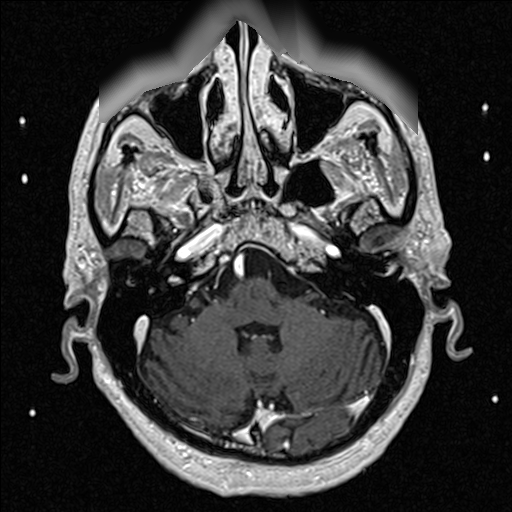
Axial MRI of the head at 1.5 T in a 81-year-old man, acquired for Gamma Knife radiosurgery planning. The patient's right is on the left of the image.
Slice 38 of 160, T1-weighted with contrast (1 mm spacing, numbered from below).
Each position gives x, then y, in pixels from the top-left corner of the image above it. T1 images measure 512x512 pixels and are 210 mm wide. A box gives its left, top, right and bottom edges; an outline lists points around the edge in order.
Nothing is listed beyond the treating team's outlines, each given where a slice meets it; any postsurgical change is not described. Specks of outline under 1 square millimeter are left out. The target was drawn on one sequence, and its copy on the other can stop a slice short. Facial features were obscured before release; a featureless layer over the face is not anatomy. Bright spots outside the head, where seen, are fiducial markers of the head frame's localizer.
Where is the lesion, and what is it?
Vestibular schwannoma on the right, box (x1=169 y1=276 x2=182 y2=284). Longest in-plane diameter 5.6 mm, perpendicular width 2.9 mm. It is bright after contrast. This is the lowest slice with a tumor outline.
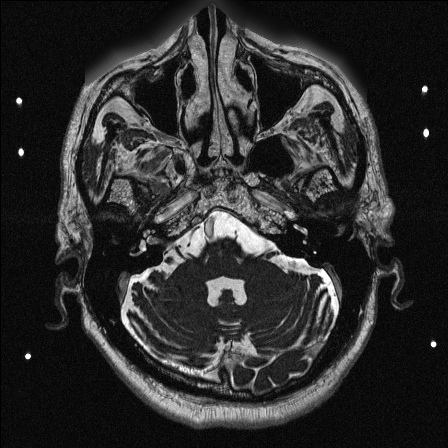
Heavily T2-weighted 3D CISS image at about the same level (slice 35 of 80).
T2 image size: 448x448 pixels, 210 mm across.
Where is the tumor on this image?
Tumor: outline (167,245), (162,247), (158,244), (148,242), (148,240), (150,236), (161,238), (167,241). Longest in-plane diameter 9.5 mm, perpendicular width 3.7 mm.
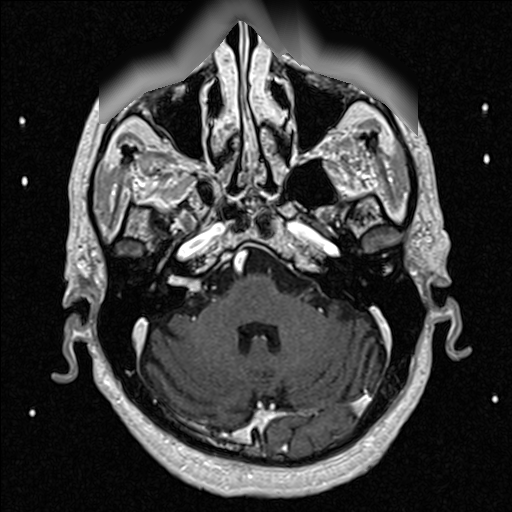
Slice 39 of 160, T1-weighted with contrast.
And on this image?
Tumor: outline (201,290), (197,292), (191,292), (189,288), (185,286), (175,285), (169,284), (168,282), (169,277), (171,275), (198,280), (201,282). Longest in-plane diameter 14 mm, perpendicular width 5.7 mm.
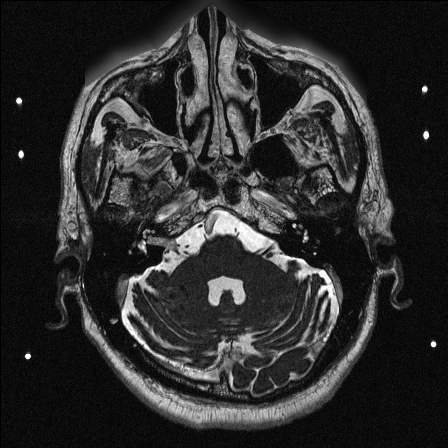
Heavily T2-weighted 3D CISS image at about the same level (slice 36 of 80).
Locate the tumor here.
Tumor: outline (176,249), (173,251), (167,250), (165,246), (151,244), (148,243), (147,241), (150,237), (153,236), (174,239), (176,242). Longest in-plane diameter 14 mm, perpendicular width 5.9 mm. It is darker than the cerebrospinal fluid.
These levels pass through the lower part of a right vestibular schwannoma that spans 7 mm from bottom to top.